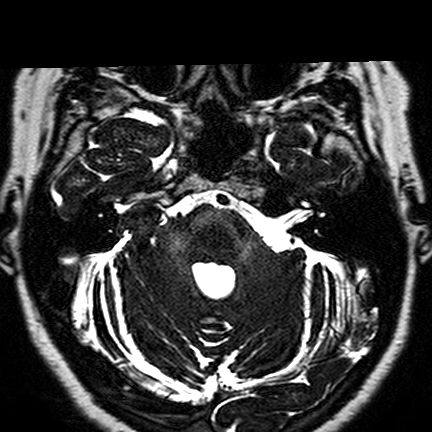
Axial 1.5 T MRI through the temporal bones and posterior fossa of a woman; standard radiological display.
Heavily T2-weighted, slice 42 of 72 (counted upward, 0.6 mm apart).
FINDINGS:
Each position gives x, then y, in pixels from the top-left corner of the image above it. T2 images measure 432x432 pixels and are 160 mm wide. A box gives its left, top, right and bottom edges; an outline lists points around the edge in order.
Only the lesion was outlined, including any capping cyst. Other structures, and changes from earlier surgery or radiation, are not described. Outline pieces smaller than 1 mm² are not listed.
There is a right-sided acoustic neuroma (vestibular schwannoma), outline (131 207), (121 218), (119 222), (119 231), (124 232), (131 230), (136 237), (140 239), (152 237), (161 218), (160 209), (156 206), (147 204), (137 204). It measures 17 x 13 mm on this slice (longest diameter and the width at right angles to it). Compared with the bright fluid it appears gray.
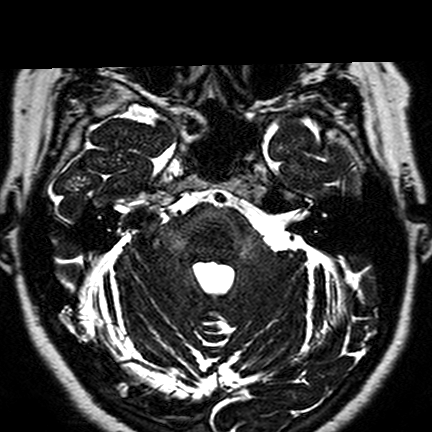
Slice 44 of 72, 1.2 mm higher.
The tumor on this image: outline (129 212), (123 218), (123 228), (134 228), (145 238), (149 238), (153 234), (155 234), (156 229), (158 228), (158 225), (161 222), (161 216), (159 216), (154 210), (149 210), (147 207), (140 207). It measures 15 x 12 mm on this slice (longest diameter and the width at right angles to it).
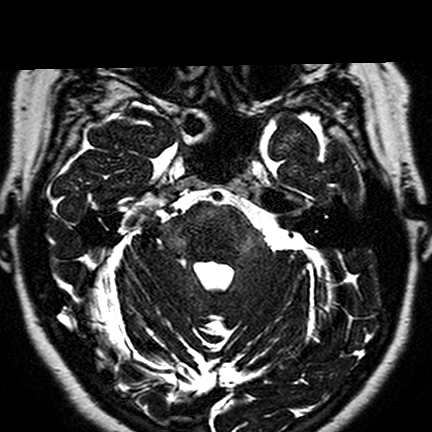
Slice 46 of 72, 1.2 mm higher.
The tumor on this image: outline (128 213), (127 219), (125 221), (125 227), (136 228), (137 226), (140 226), (141 238), (161 238), (164 235), (162 216), (158 215), (150 206), (138 205), (130 213). It measures 16 x 12 mm on this slice (longest diameter and the width at right angles to it). It is darker than the cerebrospinal fluid.
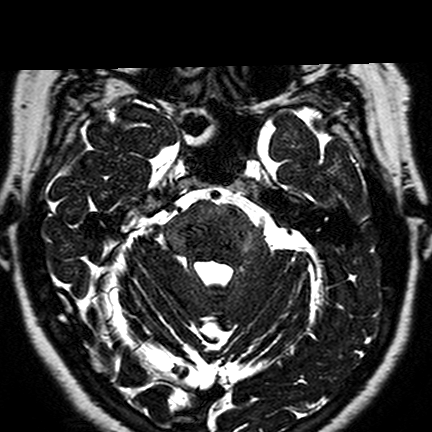
Slice 48 of 72, 1.2 mm higher.
The tumor on this image: box {"x1": 150, "y1": 223, "x2": 165, "y2": 240}. It measures 6.5 x 6 mm on this slice (longest diameter and the width at right angles to it).
Summary:
These levels pass through the upper part of a right acoustic neuroma (vestibular schwannoma) that spans 15 mm from bottom to top.